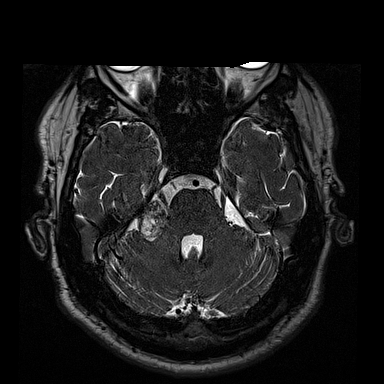
Axial MRI of the internal auditory canals at 3 T in a man, from routine clinical care. The patient's right is on the left of the image.
Slice 39 of 60, high-resolution T2-weighted (SPACE) (0.5 mm spacing, numbered from below).
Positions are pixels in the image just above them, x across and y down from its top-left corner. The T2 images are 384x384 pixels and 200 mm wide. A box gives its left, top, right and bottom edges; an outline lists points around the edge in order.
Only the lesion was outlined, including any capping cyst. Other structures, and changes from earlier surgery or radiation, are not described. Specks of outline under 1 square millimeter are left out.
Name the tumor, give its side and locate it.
There is a right-sided acoustic neuroma (vestibular schwannoma), box x1=139, y1=200, x2=168, y2=238. It measures 20 x 15 mm on this slice (longest diameter and the width at right angles to it).
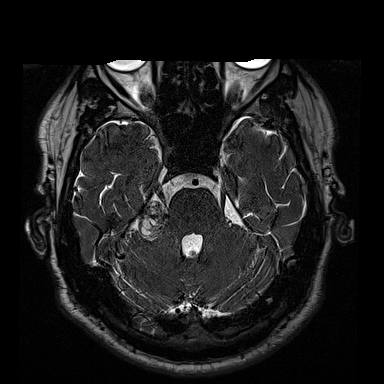
Slice 41 of 60, 1 mm higher.
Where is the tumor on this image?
The tumor on this image: box x1=138, y1=201, x2=168, y2=238. It measures 20 x 14 mm on this slice (longest diameter and the width at right angles to it).
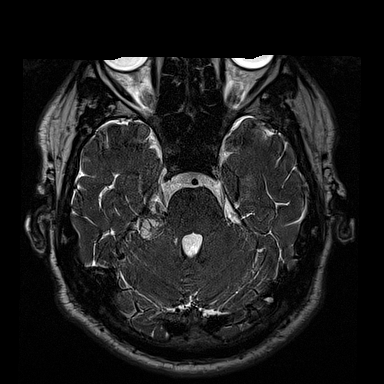
Slice 43 of 60, 1 mm higher.
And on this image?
The tumor on this image: box x1=139, y1=201, x2=169, y2=242. It measures 22 x 15 mm on this slice (longest diameter and the width at right angles to it). It is darker than the cerebrospinal fluid.
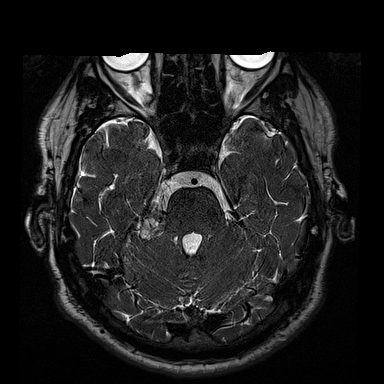
Slice 45 of 60, 1 mm higher.
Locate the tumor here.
The tumor on this image: box x1=139, y1=208, x2=167, y2=241. It measures 20 x 13 mm on this slice (longest diameter and the width at right angles to it). It is darker than the cerebrospinal fluid.
These levels pass through the upper part of a right acoustic neuroma (vestibular schwannoma) that spans 22 mm from bottom to top.